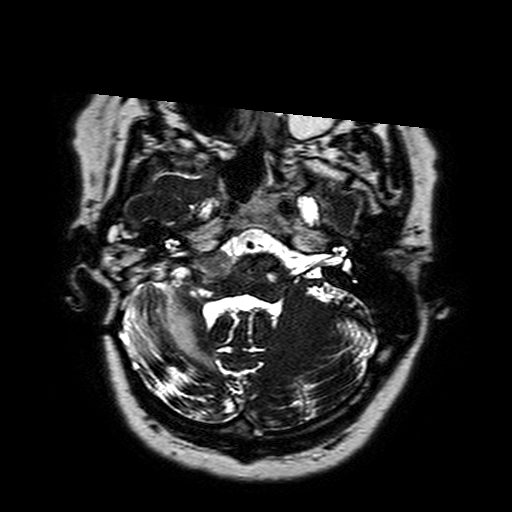
Routine MRI of the internal auditory meatuses and cerebellopontine angles, axial plane, 1.5 T, woman. The patient's left is on the viewer's right.
Heavily T2-weighted, slice 35 of 72 (counted upward, 0.6 mm apart).
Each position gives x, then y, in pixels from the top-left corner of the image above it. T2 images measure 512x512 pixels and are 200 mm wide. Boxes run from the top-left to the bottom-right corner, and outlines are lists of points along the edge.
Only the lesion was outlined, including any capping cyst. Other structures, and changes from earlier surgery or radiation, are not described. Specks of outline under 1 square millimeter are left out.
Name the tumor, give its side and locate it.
There is a right-sided vestibular schwannoma, outline (233, 255), (226, 254), (225, 252), (215, 252), (194, 258), (192, 263), (194, 284), (197, 286), (214, 285), (229, 279), (234, 269). It measures 19 x 15 mm on this slice (longest diameter and the width at right angles to it). Its signal is lower than that of CSF on this sequence.
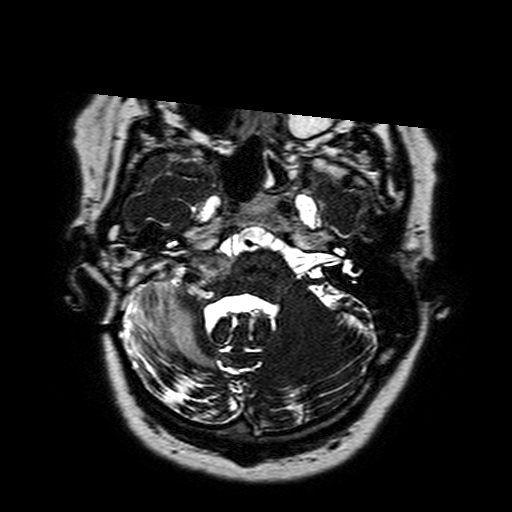
1.2 mm higher: slice 37/72.
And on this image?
The tumor on this image: outline (232, 256), (228, 252), (191, 255), (190, 265), (187, 267), (185, 272), (185, 281), (190, 283), (196, 283), (198, 281), (215, 283), (228, 279), (232, 272). It measures 21 x 15 mm on this slice (longest diameter and the width at right angles to it). Compared with the bright fluid it appears gray.
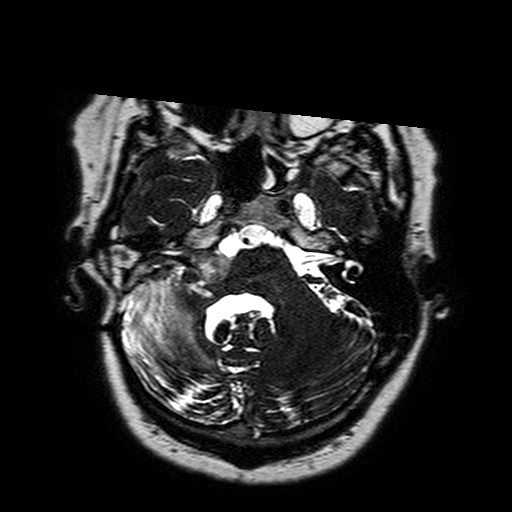
1.2 mm higher: slice 39/72.
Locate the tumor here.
The tumor on this image: outline (181, 252), (181, 256), (186, 257), (190, 264), (189, 267), (183, 268), (182, 278), (186, 284), (195, 283), (199, 279), (202, 279), (203, 282), (216, 282), (222, 280), (228, 274), (229, 262), (222, 253), (195, 252), (190, 249). It measures 20 x 17 mm on this slice (longest diameter and the width at right angles to it). Its signal is lower than that of CSF on this sequence.
Right vestibular schwannoma, 21 x 15 mm at its widest on T2, 20 mm craniocaudally; volume 2.4 cm³.